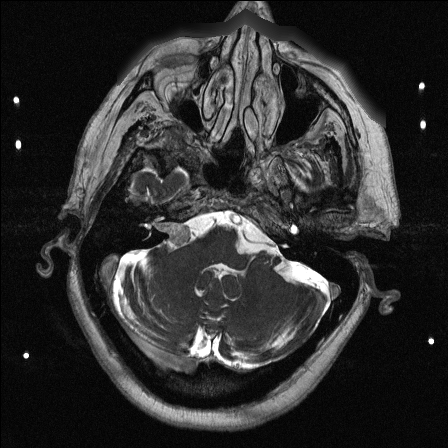
Stereotactic planning MRI (1.5 T), axial, 75-year-old woman. Standard radiological display.
Heavily T2-weighted 3D CISS image, slice 16/80 from the bottom; slice spacing 1.5 mm.
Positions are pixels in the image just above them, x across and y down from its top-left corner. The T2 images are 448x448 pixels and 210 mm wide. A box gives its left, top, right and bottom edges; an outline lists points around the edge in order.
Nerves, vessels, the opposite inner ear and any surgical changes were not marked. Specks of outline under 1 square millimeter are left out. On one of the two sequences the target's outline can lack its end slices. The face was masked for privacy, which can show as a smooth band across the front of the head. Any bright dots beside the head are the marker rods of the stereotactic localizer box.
Right vestibular schwannoma: outline [188, 240], [181, 246], [176, 245], [169, 240], [169, 234], [158, 230], [154, 226], [156, 223], [170, 223], [185, 225], [188, 227], [189, 231]. It measures 17 x 10 mm on this slice (longest diameter and the width at right angles to it). It is darker than the cerebrospinal fluid.
Right cochlea: box left=155, top=216, right=165, bottom=221.
This level passes through the middle part of a right vestibular schwannoma that spans 9 mm from bottom to top.
Over all slices, the tumor's outline comes within 1 mm of the cochlea's.